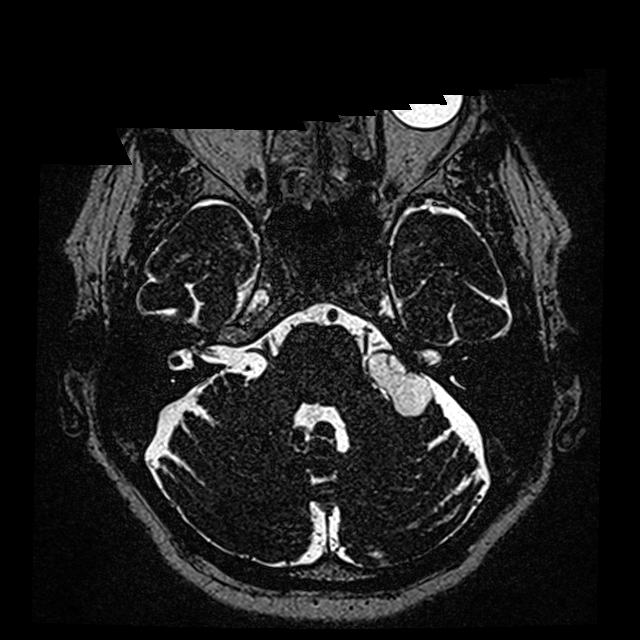
Axial 1.5 T MRI through the temporal bones and posterior fossa of a man; standard radiological display. The plane is angled, so extents across slices are measured along the stack.
T2-weighted 3D SPACE image, slice 43/72 from the bottom; slice spacing 0.6 mm.
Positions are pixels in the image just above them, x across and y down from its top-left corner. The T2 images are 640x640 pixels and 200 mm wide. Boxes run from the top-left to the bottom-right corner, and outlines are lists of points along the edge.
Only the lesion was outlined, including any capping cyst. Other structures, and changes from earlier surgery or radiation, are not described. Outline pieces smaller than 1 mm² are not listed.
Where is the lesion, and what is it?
On the patient's left side there is a vestibular schwannoma (acoustic neuroma): outline (381 349), (367 359), (366 374), (385 390), (391 407), (397 415), (411 419), (428 407), (432 398), (430 384), (419 373), (417 356), (395 355), (391 351). It measures 24 x 18 mm on this slice (longest diameter and the width at right angles to it).
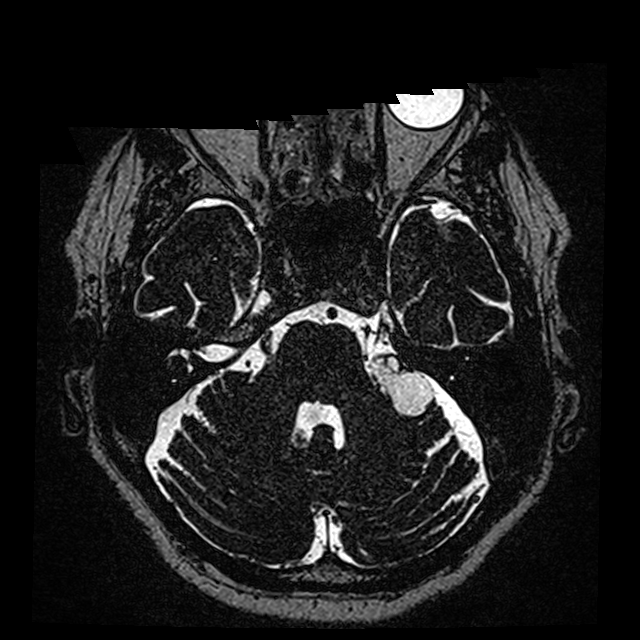
Slice 45 of 72, 1.2 mm higher.
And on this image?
The tumor on this image: outline (373 356), (369 364), (369 372), (381 385), (391 411), (407 420), (419 420), (425 417), (434 404), (432 388), (425 377), (409 369), (393 355). It measures 25 x 15 mm on this slice (longest diameter and the width at right angles to it).
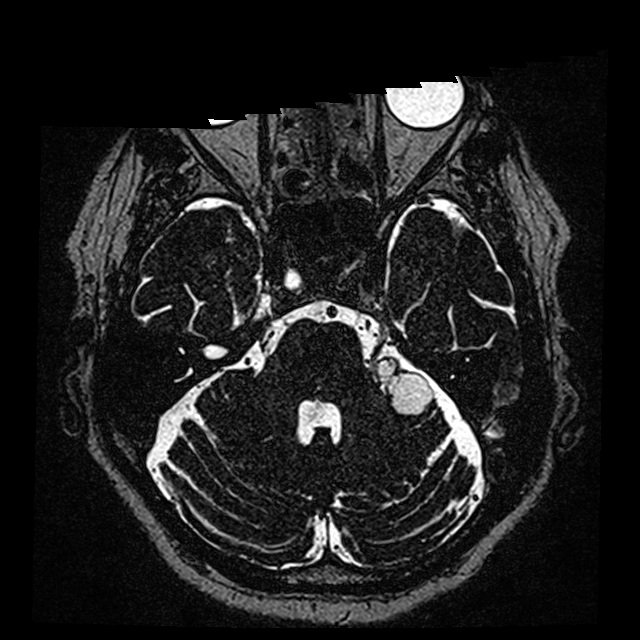
Slice 47 of 72, 1.2 mm higher.
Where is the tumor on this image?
The tumor on this image: outline (381 357), (377 362), (377 376), (388 394), (392 413), (400 419), (417 419), (428 409), (432 401), (432 392), (421 375), (410 370), (400 369), (399 362), (395 357). It measures 22 x 14 mm on this slice (longest diameter and the width at right angles to it).
These levels pass through the upper part of the tumor, which is 20 mm tall in all.